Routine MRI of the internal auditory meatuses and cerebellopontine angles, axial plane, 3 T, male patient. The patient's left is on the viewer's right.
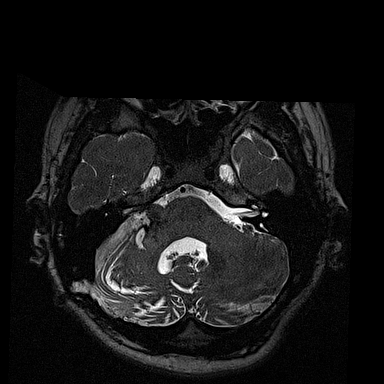
Heavily T2-weighted, slice 29 of 56 (counted upward, 0.5 mm apart).
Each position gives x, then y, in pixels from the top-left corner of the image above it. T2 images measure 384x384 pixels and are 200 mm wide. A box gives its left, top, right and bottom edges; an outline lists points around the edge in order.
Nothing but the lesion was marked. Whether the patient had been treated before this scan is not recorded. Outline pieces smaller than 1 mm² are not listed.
Vestibular schwannoma (acoustic neuroma) on the right, outline (165,209), (158,204), (142,205), (132,208), (133,211), (138,210), (146,211), (150,218), (156,223), (161,222), (164,219). Longest in-plane diameter 18 mm, perpendicular width 9.6 mm. It is darker than the cerebrospinal fluid.
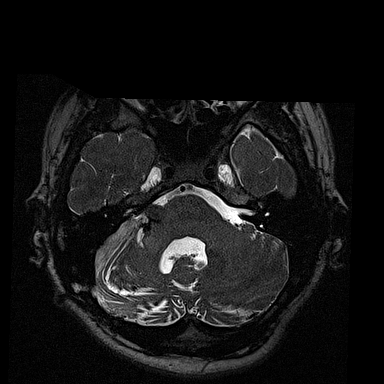
Slice 31 of 56, 1 mm higher.
Tumor: 2 parts, box (x1=145 y1=205 x2=165 y2=220); box (x1=133 y1=208 x2=138 y2=212).
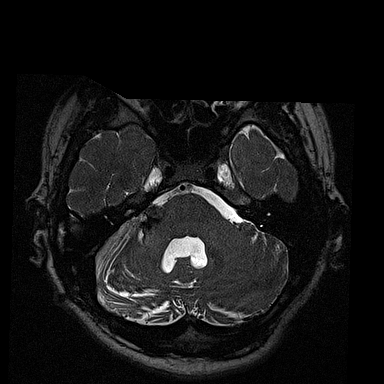
Slice 33 of 56, 1 mm higher.
Tumor: box (x1=147 y1=205 x2=163 y2=219). Longest in-plane diameter 9.5 mm, perpendicular width 8.6 mm.
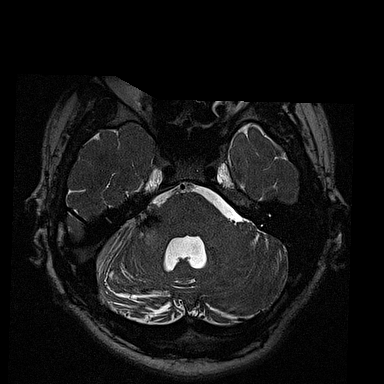
Slice 35 of 56, 1 mm higher.
Tumor: box (x1=150 y1=204 x2=160 y2=217). Longest in-plane diameter 7 mm, perpendicular width 5.4 mm.
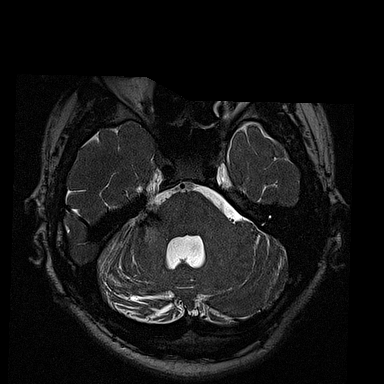
Slice 37 of 56, 1 mm higher.
Tumor: box (x1=152 y1=208 x2=158 y2=214). Longest in-plane diameter 3.7 mm, perpendicular width 3.4 mm. This is the highest slice with a tumor outline.
These levels pass through the upper part of a right vestibular schwannoma (acoustic neuroma) that spans 12 mm from bottom to top.